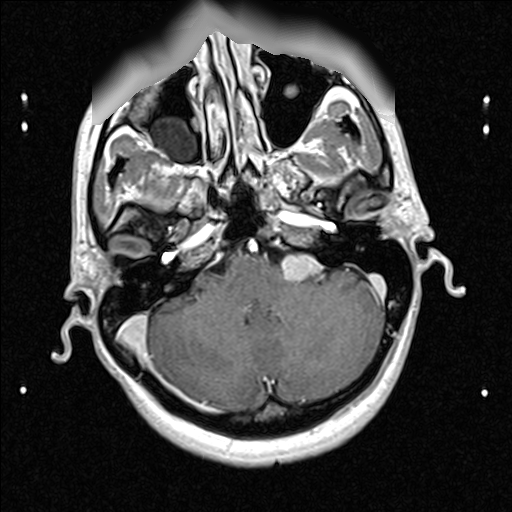
Axial MRI of the head at 1.5 T in a 42-year-old woman, acquired for Gamma Knife radiosurgery planning. The patient's right is on the left of the image.
Slice 35 of 120, contrast-enhanced T1-weighted 3D gradient-echo (1.5 mm spacing, numbered from below).
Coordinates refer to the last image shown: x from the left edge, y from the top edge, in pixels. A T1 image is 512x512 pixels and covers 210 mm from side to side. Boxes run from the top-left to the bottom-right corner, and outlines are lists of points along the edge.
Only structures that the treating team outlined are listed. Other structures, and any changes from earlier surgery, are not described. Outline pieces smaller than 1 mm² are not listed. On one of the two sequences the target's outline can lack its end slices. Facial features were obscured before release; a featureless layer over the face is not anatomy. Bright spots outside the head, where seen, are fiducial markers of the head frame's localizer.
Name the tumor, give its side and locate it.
Left vestibular schwannoma: box left=281, top=254, right=324, bottom=283. On this slice it is 18 mm along its longest axis and 12 mm across. The lesion enhances fairly homogeneously.
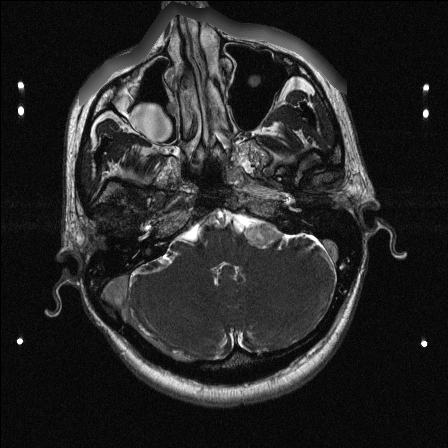
Thin-slice T2-weighted CISS image at about the same level (slice 25 of 80).
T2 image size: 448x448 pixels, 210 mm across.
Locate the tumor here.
Schwannoma, box left=246, top=223, right=283, bottom=247. On this slice it is 17 mm along its longest axis and 12 mm across. Compared with the bright fluid it appears gray.
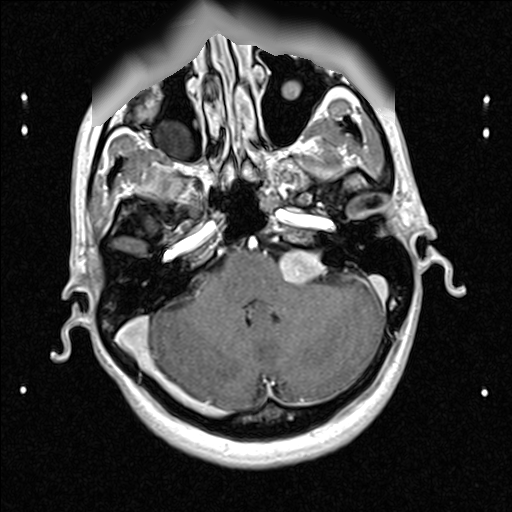
Contrast-enhanced T1-weighted 3D gradient-echo, one slice higher (36/120).
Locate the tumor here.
Schwannoma, box left=279, top=250, right=326, bottom=285. On this slice it is 19 mm along its longest axis and 14 mm across. It enhances strongly and fairly evenly.
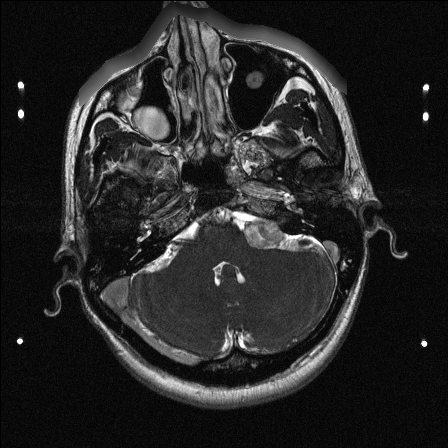
Thin-slice T2-weighted CISS image at about the same level (slice 26 of 80).
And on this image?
Schwannoma, box left=244, top=219, right=285, bottom=250. On this slice it is 19 mm along its longest axis and 14 mm across. Its signal is lower than that of CSF on this sequence.
These levels pass through the lower part of a left vestibular schwannoma that spans 15 mm from bottom to top.